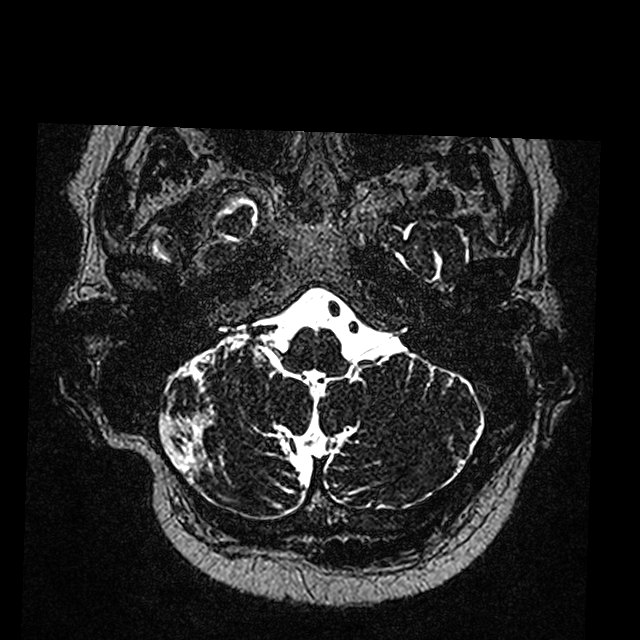
Routine clinical MRI of the inner ear region (axial, 1.5 T), man; right side of the patient on the left.
Slice 22 of 72, high-resolution T2-weighted (SPACE) (0.6 mm spacing, numbered from below).
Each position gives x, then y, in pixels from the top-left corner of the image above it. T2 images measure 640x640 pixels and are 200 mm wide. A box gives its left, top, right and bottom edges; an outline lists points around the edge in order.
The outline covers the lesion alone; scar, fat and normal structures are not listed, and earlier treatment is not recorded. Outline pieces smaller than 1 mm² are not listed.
Right vestibular schwannoma: box (x1=251 y1=325 x2=277 y2=338). Longest in-plane diameter 8.3 mm, perpendicular width 3.4 mm.
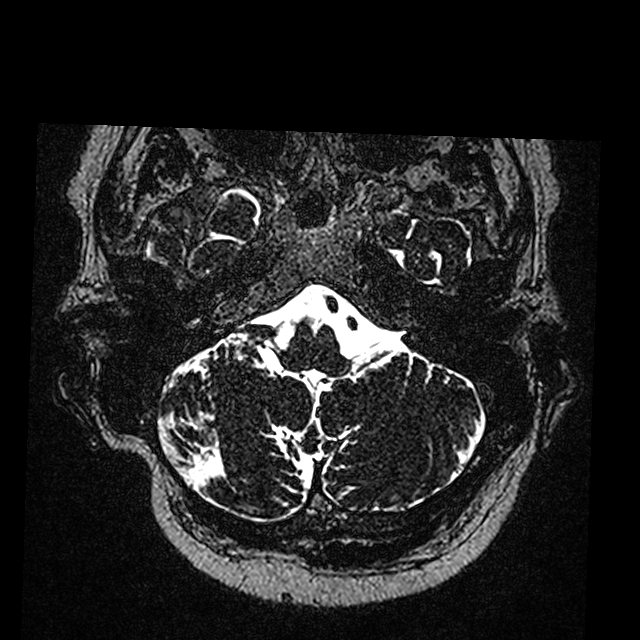
Slice 24 of 72.
The tumor on this image: outline (247,328), (248,334), (250,336), (256,337), (256,339), (258,339), (258,340), (268,340), (275,335), (275,332), (273,330), (271,330), (270,328), (268,328), (266,326), (252,325). Longest in-plane diameter 9 mm, perpendicular width 4.8 mm.
These levels pass through the lower part of a right vestibular schwannoma that spans 16 mm from bottom to top.